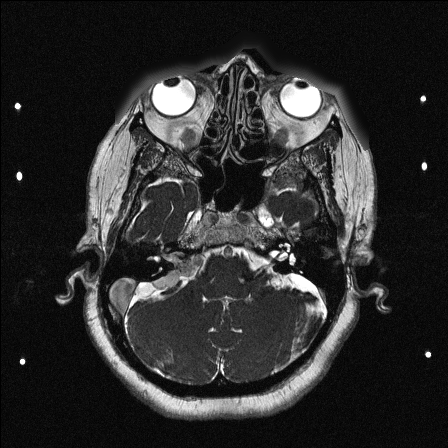
MRI through the posterior fossa, axial plane, 1.5 T. 74-year-old female patient; planning study for stereotactic radiosurgery. Anterior is up and the patient's left is on the viewer's right.
Slice 48 of 80, CISS (1 mm spacing, numbered from below).
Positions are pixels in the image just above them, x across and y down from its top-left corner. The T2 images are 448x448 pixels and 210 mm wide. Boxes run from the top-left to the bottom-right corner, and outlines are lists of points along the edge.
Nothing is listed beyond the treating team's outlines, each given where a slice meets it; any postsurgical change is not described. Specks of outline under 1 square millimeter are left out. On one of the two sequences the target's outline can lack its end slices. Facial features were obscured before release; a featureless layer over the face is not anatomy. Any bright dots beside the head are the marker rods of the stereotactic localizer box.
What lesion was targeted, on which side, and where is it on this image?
Right acoustic neuroma (vestibular schwannoma): outline (202,259), (200,264), (192,274), (188,276), (179,275), (177,273), (171,258), (172,253), (177,252), (183,253), (190,256), (200,256). It measures 14 x 11 mm on this slice (longest diameter and the width at right angles to it). Its signal is lower than that of CSF on this sequence.
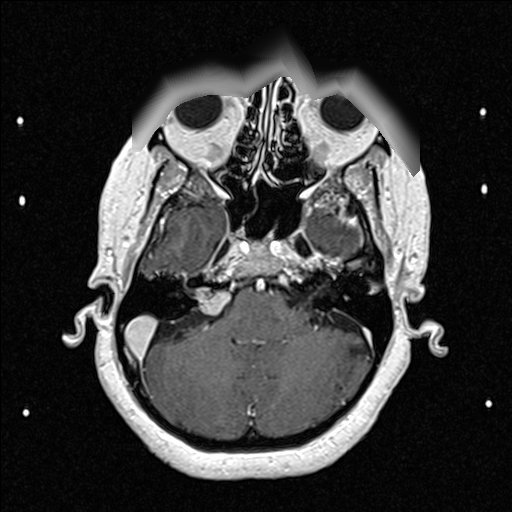
Contrast-enhanced T1-weighted 3D gradient-echo image at about the same level (slice 46 of 160).
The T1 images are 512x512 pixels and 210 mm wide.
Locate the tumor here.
Schwannoma, outline (197,289), (205,288), (217,292), (229,292), (231,295), (230,300), (217,315), (205,314), (200,308), (196,295). It measures 14 x 11 mm on this slice (longest diameter and the width at right angles to it). It is bright after contrast.
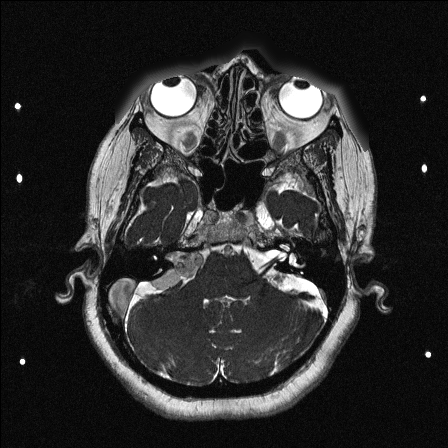
Next slice up, CISS (49 of 80).
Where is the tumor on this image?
Schwannoma, outline (203,258), (202,263), (191,277), (185,277), (176,273), (174,269), (174,265), (172,261), (174,254), (180,252), (188,253), (197,252), (200,253). It measures 14 x 13 mm on this slice (longest diameter and the width at right angles to it). It is darker than the cerebrospinal fluid.
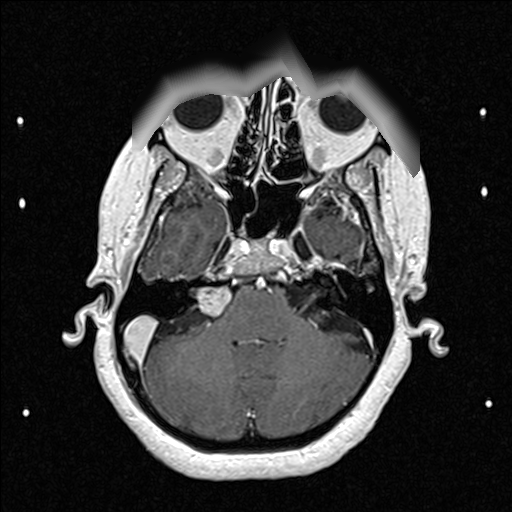
Contrast-enhanced T1-weighted 3D gradient-echo image at about the same level (slice 47 of 160).
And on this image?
Schwannoma, outline (199,307), (199,303), (197,298), (199,290), (201,288), (225,287), (228,288), (232,294), (231,300), (218,316), (212,316), (202,312). It measures 15 x 13 mm on this slice (longest diameter and the width at right angles to it). The lesion enhances.
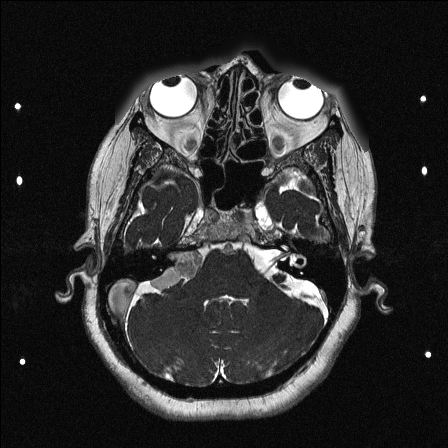
Next slice up, CISS (50 of 80).
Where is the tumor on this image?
Schwannoma, outline (202,257), (201,263), (195,274), (191,278), (183,276), (176,272), (174,269), (176,263), (174,257), (176,254), (181,252), (196,251). It measures 14 x 14 mm on this slice (longest diameter and the width at right angles to it). Its signal is lower than that of CSF on this sequence.
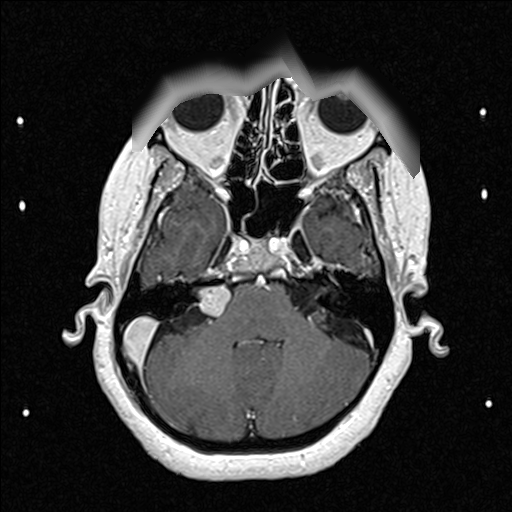
Contrast-enhanced T1-weighted 3D gradient-echo image at about the same level (slice 48 of 160).
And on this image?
Schwannoma, outline (200,290), (207,287), (224,286), (229,290), (231,294), (230,298), (223,313), (220,317), (209,315), (201,310), (200,307), (201,300), (199,294). It measures 14 x 14 mm on this slice (longest diameter and the width at right angles to it). The lesion enhances fairly homogeneously.
The tumor is at its widest on T1 slice 47: 15 x 13 mm. Over all slices it is 11 mm tall, with a volume of 0.83 cm³.